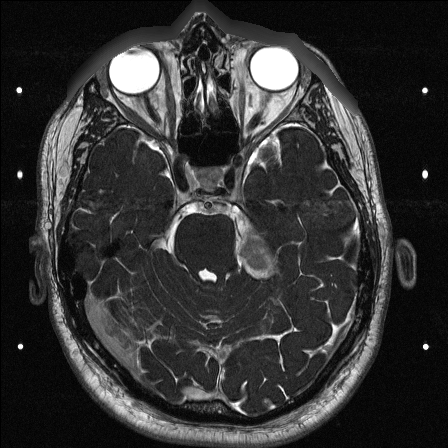
51-year-old man. Axial 1.5 T MRI through the skull base and posterior fossa, done to plan Gamma Knife treatment; right side of the patient on the left.
Slice 43 of 80, heavily T2-weighted 3D CISS (1.5 mm spacing, numbered from below).
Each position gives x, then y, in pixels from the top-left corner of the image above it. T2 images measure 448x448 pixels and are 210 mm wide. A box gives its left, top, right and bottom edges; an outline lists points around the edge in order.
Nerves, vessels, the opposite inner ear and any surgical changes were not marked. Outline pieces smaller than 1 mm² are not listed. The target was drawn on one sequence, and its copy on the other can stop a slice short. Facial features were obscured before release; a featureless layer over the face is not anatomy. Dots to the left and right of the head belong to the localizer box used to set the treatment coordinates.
Acoustic neuroma (vestibular schwannoma) on the left, outline (274, 275), (265, 279), (257, 279), (246, 272), (239, 262), (236, 250), (241, 235), (245, 232), (250, 230), (257, 231), (266, 240), (277, 264), (277, 270). It measures 24 x 16 mm on this slice (longest diameter and the width at right angles to it). Compared with the bright fluid it appears gray.
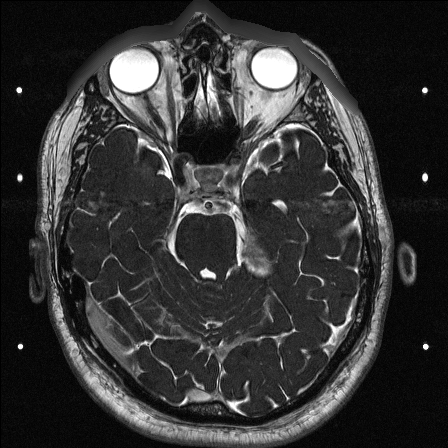
Slice 44 of 80, heavily T2-weighted 3D CISS.
Schwannoma, outline (266, 276), (258, 276), (249, 270), (243, 262), (241, 251), (244, 239), (247, 236), (254, 236), (257, 239), (265, 250), (270, 266), (270, 272). It measures 21 x 12 mm on this slice (longest diameter and the width at right angles to it). Compared with the bright fluid it appears gray.
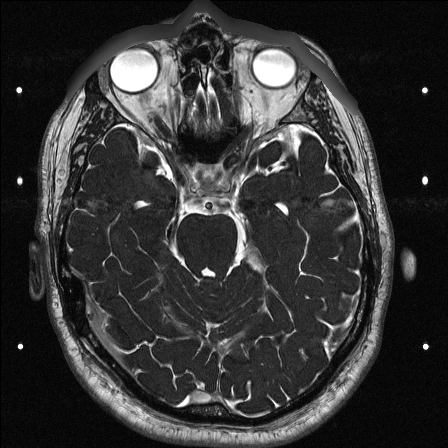
Slice 45 of 80, heavily T2-weighted 3D CISS.
Schwannoma, outline (257, 264), (254, 264), (249, 261), (246, 258), (245, 251), (249, 244), (255, 246), (259, 254), (259, 262). It measures 9.9 x 6.4 mm on this slice (longest diameter and the width at right angles to it). Compared with the bright fluid it appears gray.
These levels pass through the upper part of the tumor, which is 26 mm tall in all.